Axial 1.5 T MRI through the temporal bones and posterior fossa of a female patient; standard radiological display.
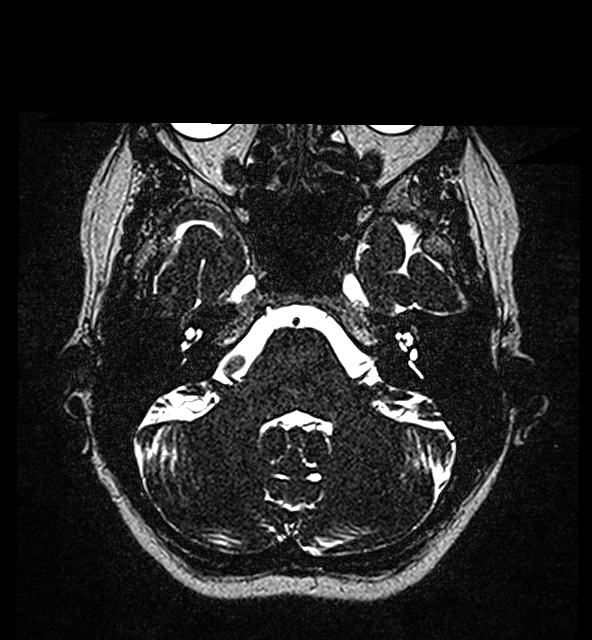
Slice 30 of 72, heavily T2-weighted (0.6 mm spacing, numbered from below).
Findings:
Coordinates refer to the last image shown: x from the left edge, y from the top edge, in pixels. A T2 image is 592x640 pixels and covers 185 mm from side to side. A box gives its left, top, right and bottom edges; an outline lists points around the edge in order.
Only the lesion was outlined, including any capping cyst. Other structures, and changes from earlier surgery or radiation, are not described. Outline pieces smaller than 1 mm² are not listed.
Right vestibular schwannoma: outline (244, 355), (237, 354), (237, 355), (231, 356), (226, 362), (226, 366), (225, 366), (226, 373), (231, 374), (233, 372), (236, 372), (236, 371), (240, 370), (245, 364). It measures 7.9 x 5 mm on this slice (longest diameter and the width at right angles to it).
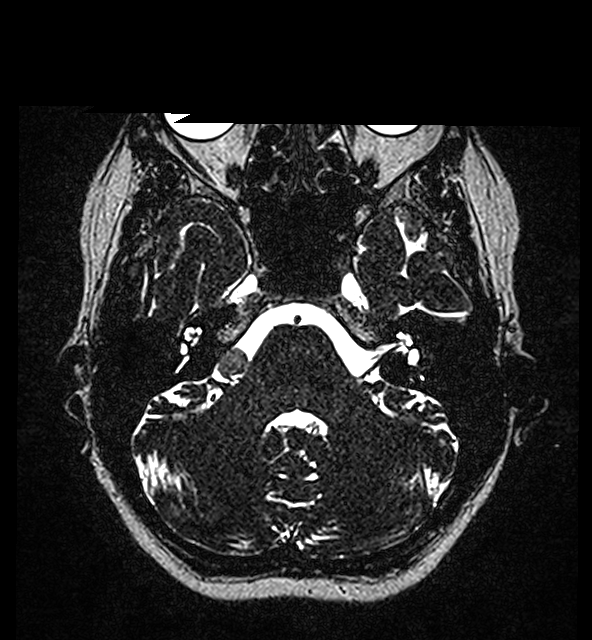
1.2 mm higher: slice 32/72.
Tumor: outline (239, 348), (232, 348), (229, 351), (225, 352), (225, 354), (222, 356), (222, 358), (219, 360), (217, 364), (218, 371), (222, 375), (228, 378), (232, 378), (238, 374), (244, 373), (248, 367), (247, 357), (244, 351), (242, 351). It measures 10 x 8.8 mm on this slice (longest diameter and the width at right angles to it). It is darker than the cerebrospinal fluid.
IMPRESSION:
These levels pass through the lower part of a right vestibular schwannoma that spans 13 mm from bottom to top.